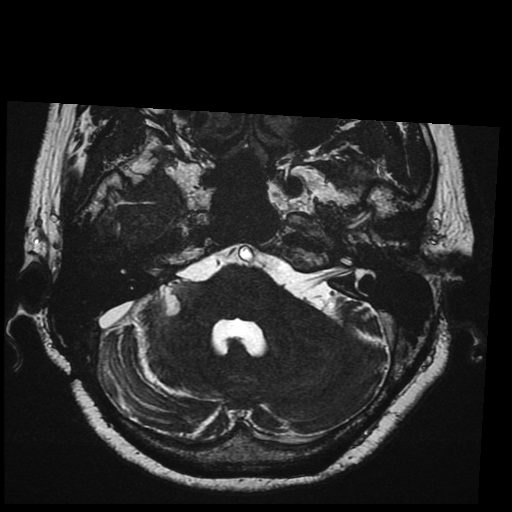
Routine clinical MRI of the inner ear region (axial, 1.5 T), female patient; right side of the patient on the left.
Slice 32 of 64, FIESTA (0.5 mm spacing, numbered from below).
FINDINGS:
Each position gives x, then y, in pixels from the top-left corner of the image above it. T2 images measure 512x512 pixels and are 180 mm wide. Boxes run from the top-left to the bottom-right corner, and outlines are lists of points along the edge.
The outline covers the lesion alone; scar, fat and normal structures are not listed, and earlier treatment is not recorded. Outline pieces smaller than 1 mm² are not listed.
On the patient's right side there is a vestibular schwannoma (acoustic neuroma): box {"x1": 157, "y1": 268, "x2": 177, "y2": 283}. On this slice it is 7.3 mm along its longest axis and 5.7 mm across.
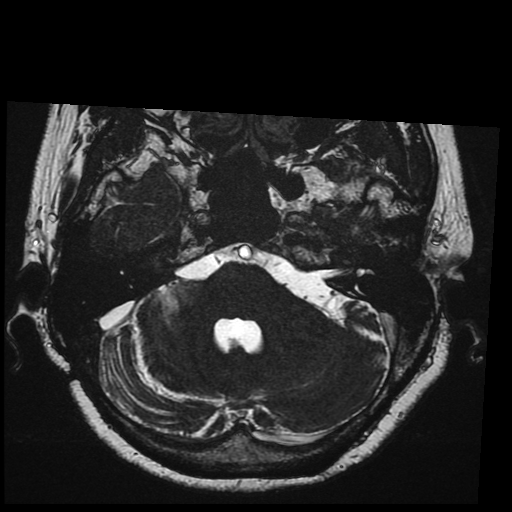
1 mm higher: slice 34/64.
Schwannoma, box {"x1": 161, "y1": 268, "x2": 177, "y2": 283}. On this slice it is 6.9 mm along its longest axis and 5.2 mm across.
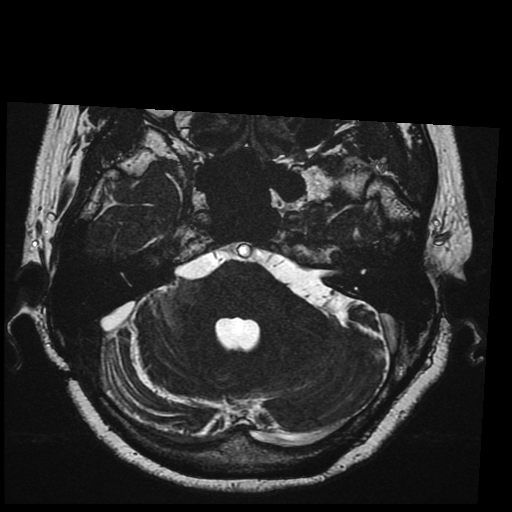
1 mm higher: slice 36/64.
Schwannoma, box {"x1": 164, "y1": 274, "x2": 176, "y2": 284}. On this slice it is 4.9 mm along its longest axis and 2.9 mm across.
IMPRESSION:
These levels pass through the middle part of the tumor, which is 12 mm tall in all.